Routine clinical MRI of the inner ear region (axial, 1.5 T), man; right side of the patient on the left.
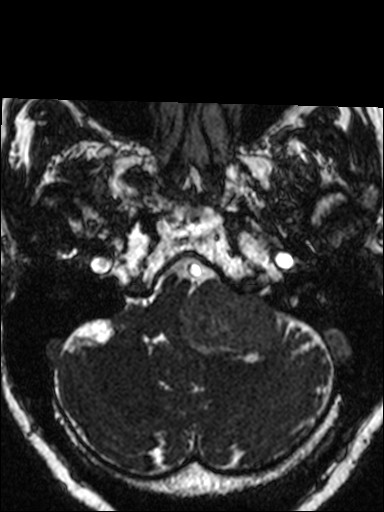
High-resolution T2-weighted (CISS) image, slice 38/88 from the bottom; slice spacing 0.7 mm.
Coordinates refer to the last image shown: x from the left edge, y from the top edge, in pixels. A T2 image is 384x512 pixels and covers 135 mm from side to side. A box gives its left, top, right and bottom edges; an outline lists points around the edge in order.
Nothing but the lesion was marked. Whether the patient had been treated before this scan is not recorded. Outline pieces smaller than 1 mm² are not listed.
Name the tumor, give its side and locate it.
There is a left-sided acoustic neuroma (vestibular schwannoma), outline (x=184, y=301), (x=180, y=332), (x=193, y=349), (x=226, y=354), (x=251, y=365), (x=264, y=361), (x=273, y=351), (x=276, y=317), (x=258, y=297), (x=238, y=295), (x=218, y=280), (x=209, y=279). Longest in-plane diameter 36 mm, perpendicular width 26 mm. It is darker than the cerebrospinal fluid.
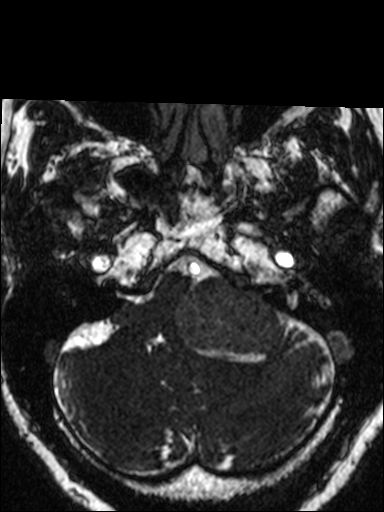
Slice 40 of 88, 1.4 mm higher.
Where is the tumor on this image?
Tumor: outline (x=182, y=295), (x=175, y=310), (x=182, y=341), (x=196, y=352), (x=259, y=363), (x=276, y=351), (x=282, y=335), (x=281, y=324), (x=273, y=306), (x=256, y=293), (x=237, y=290), (x=223, y=278), (x=209, y=277). Longest in-plane diameter 39 mm, perpendicular width 28 mm. Its signal is lower than that of CSF on this sequence.
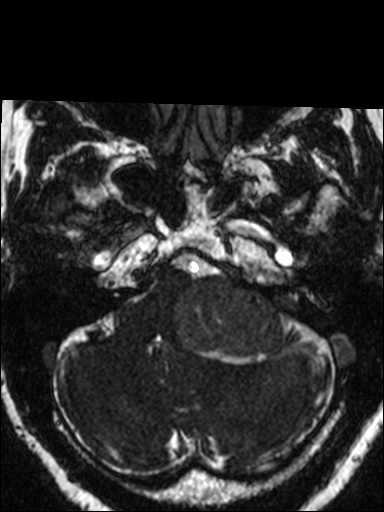
Slice 42 of 88, 1.4 mm higher.
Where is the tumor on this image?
Tumor: outline (x=175, y=302), (x=179, y=341), (x=209, y=360), (x=255, y=365), (x=277, y=356), (x=284, y=345), (x=280, y=312), (x=297, y=310), (x=297, y=303), (x=288, y=295), (x=275, y=295), (x=270, y=302), (x=217, y=275), (x=197, y=278). Longest in-plane diameter 44 mm, perpendicular width 34 mm.
These levels pass through the lower part of a left acoustic neuroma (vestibular schwannoma) that spans 43 mm from bottom to top.